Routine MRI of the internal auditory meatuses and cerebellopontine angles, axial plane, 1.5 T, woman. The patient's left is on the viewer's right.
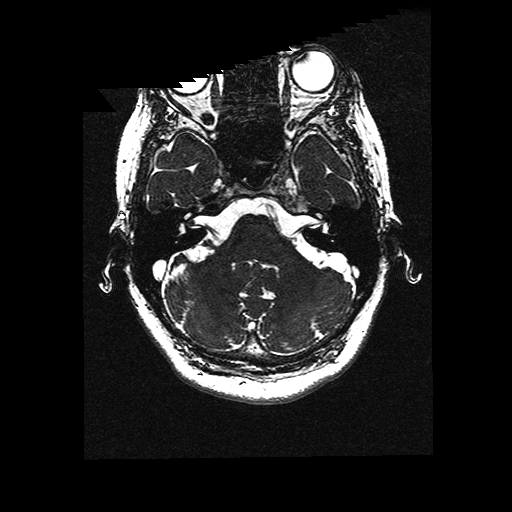
Slice 35 of 56, FIESTA (0.4 mm spacing, numbered from below).
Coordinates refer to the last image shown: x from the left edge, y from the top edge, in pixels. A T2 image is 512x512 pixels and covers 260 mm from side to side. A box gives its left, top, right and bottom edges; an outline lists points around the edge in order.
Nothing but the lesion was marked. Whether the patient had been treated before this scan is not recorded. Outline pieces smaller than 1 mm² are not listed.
There is a right-sided vestibular schwannoma (acoustic neuroma), box {"left": 189, "top": 220, "right": 195, "bottom": 226}. It measures 3.6 x 3.3 mm on this slice (longest diameter and the width at right angles to it). This slice clips the lower edge of the tumor.
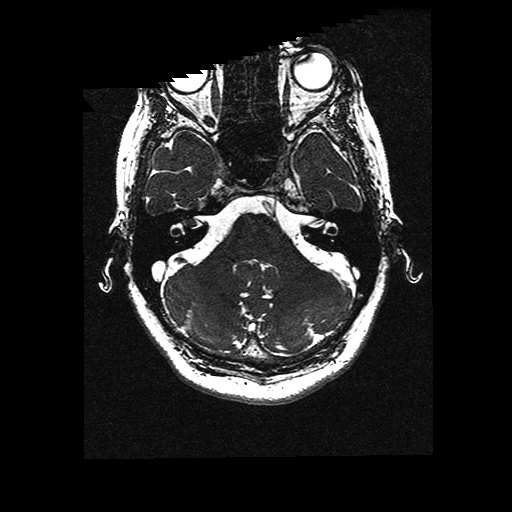
Slice 38 of 56.
Schwannoma, box {"left": 185, "top": 218, "right": 197, "bottom": 228}. It measures 6.5 x 5.5 mm on this slice (longest diameter and the width at right angles to it). It is darker than the cerebrospinal fluid.
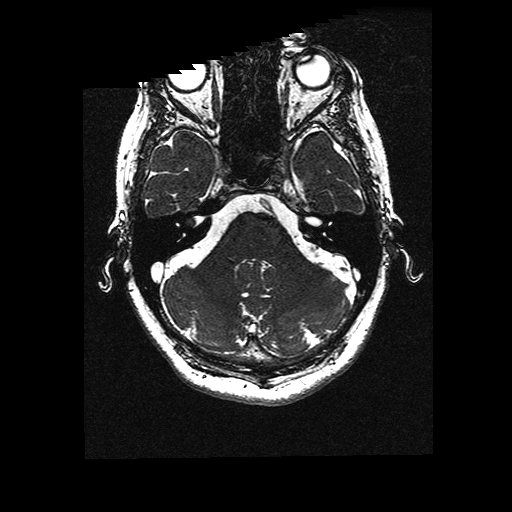
Slice 41 of 56.
Schwannoma, box {"left": 186, "top": 219, "right": 196, "bottom": 227}. It measures 5.8 x 5 mm on this slice (longest diameter and the width at right angles to it).
Largest axial size 6.5 x 5.5 mm, craniocaudal extent 3.6 mm, volume 0.06 cm³ (from the T2 outlines on all slices).